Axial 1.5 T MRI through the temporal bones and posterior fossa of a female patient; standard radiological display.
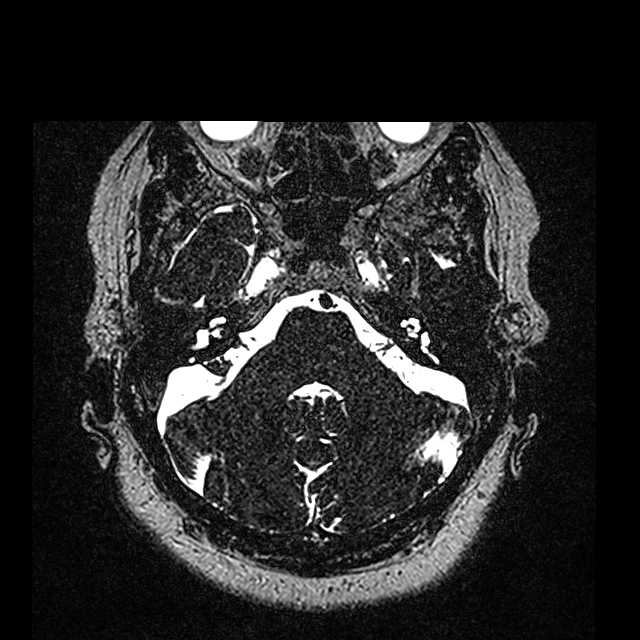
High-resolution T2-weighted (SPACE), slice 34 of 72 (counted upward, 0.6 mm apart).
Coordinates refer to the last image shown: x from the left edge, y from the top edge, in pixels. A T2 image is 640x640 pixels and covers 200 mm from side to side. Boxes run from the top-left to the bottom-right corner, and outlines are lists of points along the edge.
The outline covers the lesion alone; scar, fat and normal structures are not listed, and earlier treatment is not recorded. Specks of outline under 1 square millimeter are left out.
There is a right-sided acoustic neuroma (vestibular schwannoma), box {"left": 222, "top": 331, "right": 240, "bottom": 348}. It measures 7.1 x 4.9 mm on this slice (longest diameter and the width at right angles to it).
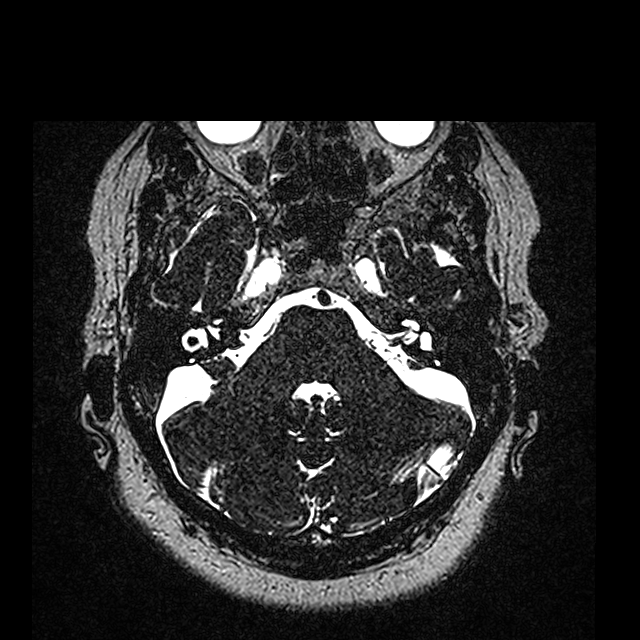
Slice 36 of 72.
The tumor on this image: box {"left": 220, "top": 330, "right": 244, "bottom": 349}. It measures 8.6 x 6.5 mm on this slice (longest diameter and the width at right angles to it). Its signal is lower than that of CSF on this sequence.
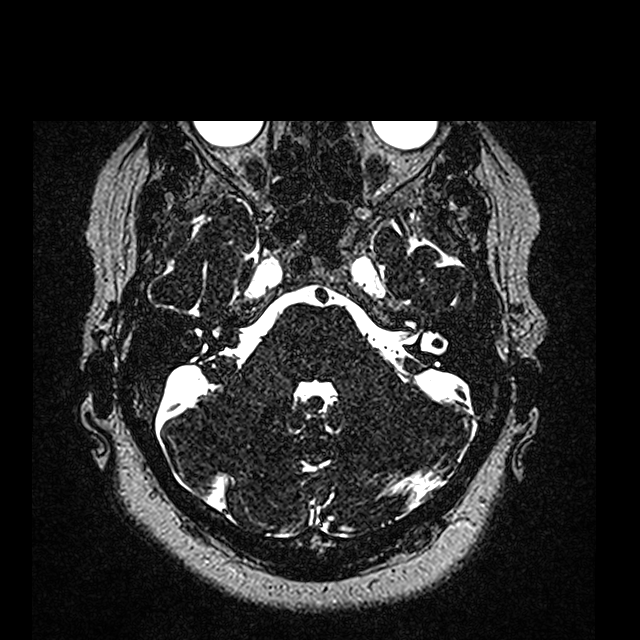
Slice 38 of 72.
The tumor on this image: box {"left": 219, "top": 327, "right": 239, "bottom": 348}. It measures 7.7 x 6.9 mm on this slice (longest diameter and the width at right angles to it). Compared with the bright fluid it appears gray.
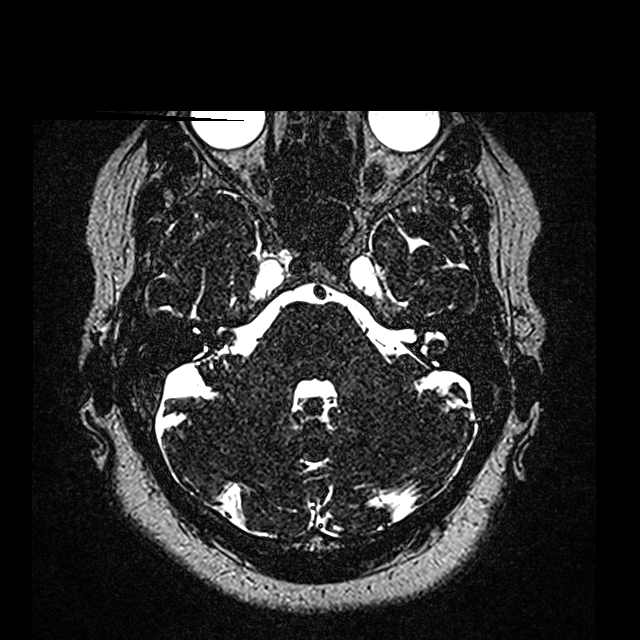
Slice 40 of 72.
The tumor on this image: box {"left": 222, "top": 331, "right": 235, "bottom": 345}. It measures 4.9 x 4.5 mm on this slice (longest diameter and the width at right angles to it). The tumor's outline ends on this slice.
These levels pass through most of the tumor, which is 4.8 mm tall in all.